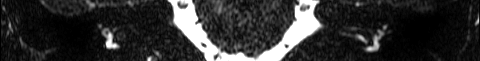
Routine MRI of the internal auditory meatuses and cerebellopontine angles, coronal plane, 3 T, female patient. The patient's left is on the viewer's right.
Thin-slice T2-weighted, slice 32 of 75 (counted from the front, 0.3 mm apart).
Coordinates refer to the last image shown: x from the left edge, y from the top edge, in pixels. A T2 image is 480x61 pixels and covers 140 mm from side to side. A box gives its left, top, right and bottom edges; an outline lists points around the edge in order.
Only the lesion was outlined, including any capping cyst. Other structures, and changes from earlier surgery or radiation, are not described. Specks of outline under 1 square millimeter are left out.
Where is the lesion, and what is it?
On the patient's right side there is a vestibular schwannoma: box [117, 24, 144, 38]. On this slice it is 8 mm along its longest axis and 3.9 mm across.
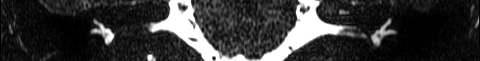
1.2 mm further back: slice 36/75.
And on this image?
The tumor on this image: box [122, 22, 148, 36]. On this slice it is 8.4 mm along its longest axis and 5.2 mm across.
These levels pass through the middle part of the tumor, which measures 7.6 mm from front to back in all.